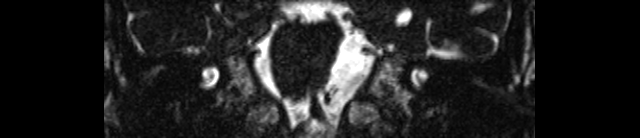
Routine MRI of the internal auditory meatuses and cerebellopontine angles, coronal plane, 1.5 T, man. The patient's left is on the viewer's right. The slices were reformatted from a 3D acquisition.
T2-weighted 3D SPACE, slice 15 of 100 (counted from the front, 0.4 mm apart).
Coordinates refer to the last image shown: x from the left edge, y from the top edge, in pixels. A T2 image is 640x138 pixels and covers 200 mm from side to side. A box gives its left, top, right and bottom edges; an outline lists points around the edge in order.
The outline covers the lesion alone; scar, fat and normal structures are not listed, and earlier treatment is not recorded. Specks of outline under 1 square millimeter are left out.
Left vestibular schwannoma: 2 parts, box x1=339, y1=88, x2=349, y2=94; box x1=351, y1=77, x2=360, y2=81. This slice clips the front edge of the tumor.
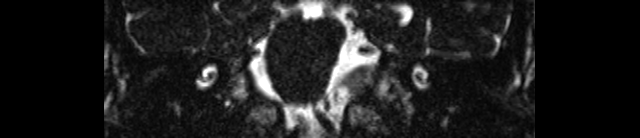
Slice 18 of 100, 1.2 mm further back.
Schwannoma, outline (x=375, y=67), (x=368, y=67), (x=366, y=64), (x=356, y=66), (x=353, y=70), (x=349, y=71), (x=345, y=77), (x=338, y=80), (x=331, y=93), (x=336, y=94), (x=338, y=99), (x=349, y=99), (x=353, y=92), (x=362, y=91), (x=368, y=87), (x=369, y=71), (x=371, y=69), (x=375, y=69). Longest in-plane diameter 16 mm, perpendicular width 7.7 mm.
These levels pass through the front part of a left vestibular schwannoma that spans 34 mm from front to back.